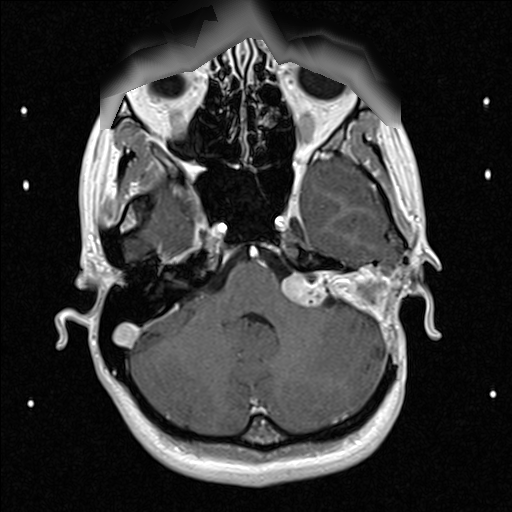
31-year-old woman. Axial 1.5 T MRI through the skull base and posterior fossa, done to plan Gamma Knife treatment; right side of the patient on the left.
Contrast-enhanced T1-weighted, slice 35 of 120 (counted upward, 1.5 mm apart).
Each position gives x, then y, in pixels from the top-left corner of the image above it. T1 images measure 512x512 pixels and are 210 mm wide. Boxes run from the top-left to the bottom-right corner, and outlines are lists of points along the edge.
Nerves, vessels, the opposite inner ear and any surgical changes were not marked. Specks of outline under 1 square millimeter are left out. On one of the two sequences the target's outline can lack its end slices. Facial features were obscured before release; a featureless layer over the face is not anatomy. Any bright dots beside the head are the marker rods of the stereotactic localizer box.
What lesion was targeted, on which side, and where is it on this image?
On the patient's left side there is a vestibular schwannoma: outline [327, 296], [317, 306], [303, 305], [291, 300], [284, 294], [282, 288], [284, 279], [294, 273], [304, 274], [321, 271], [324, 275]. Longest in-plane diameter 19 mm, perpendicular width 15 mm. It enhances and is brighter than brain.
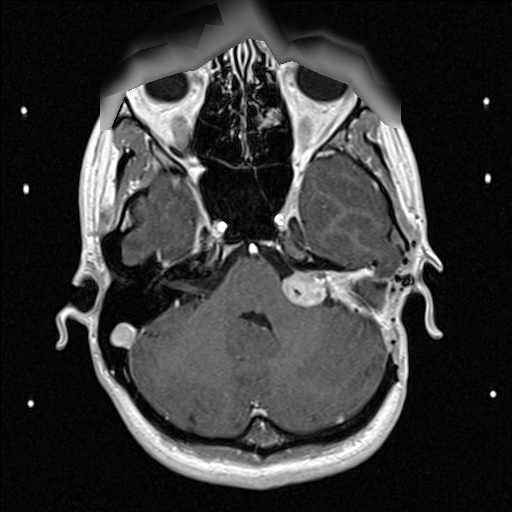
Contrast-enhanced T1-weighted, one slice higher (36/120).
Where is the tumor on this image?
The tumor on this image: outline [323, 271], [326, 278], [326, 294], [324, 299], [318, 304], [308, 307], [295, 303], [290, 300], [283, 290], [284, 280], [298, 271]. Longest in-plane diameter 18 mm, perpendicular width 15 mm.
These levels pass through the middle part of the tumor, which is 24 mm tall in all.